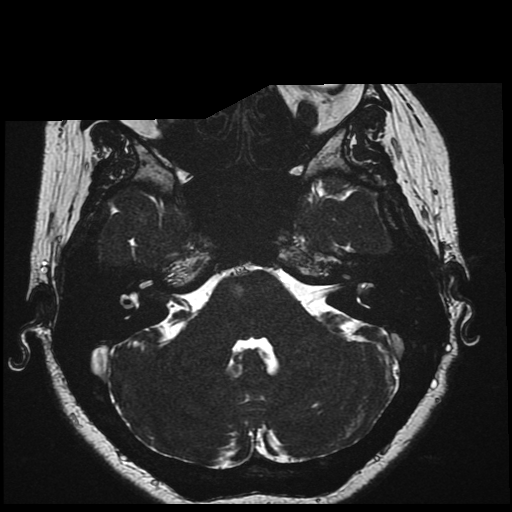
Axial 1.5 T MRI through the temporal bones and posterior fossa of a woman; standard radiological display.
FIESTA, slice 33 of 64 (counted upward, 0.5 mm apart).
Findings:
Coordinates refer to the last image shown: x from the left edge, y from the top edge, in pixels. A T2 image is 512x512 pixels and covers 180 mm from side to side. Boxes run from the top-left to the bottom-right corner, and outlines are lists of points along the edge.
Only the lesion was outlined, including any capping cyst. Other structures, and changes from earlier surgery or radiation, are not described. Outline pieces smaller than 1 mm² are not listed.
There is a right-sided vestibular schwannoma, box (x1=149 y1=290 x2=171 y2=304). On this slice it is 7.9 mm along its longest axis and 4.4 mm across.
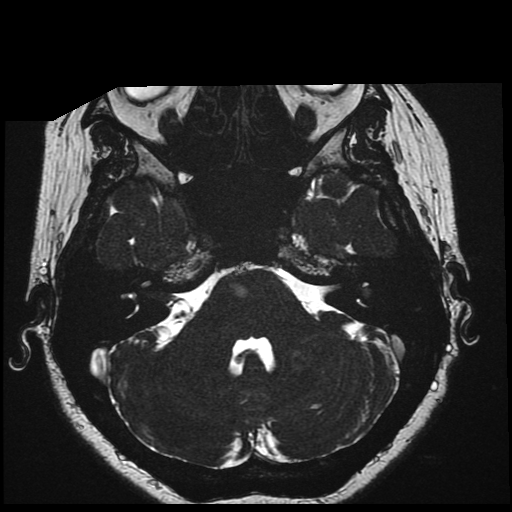
Slice 35 of 64.
Tumor: box (x1=150 y1=290 x2=173 y2=304). On this slice it is 8.5 mm along its longest axis and 4 mm across.
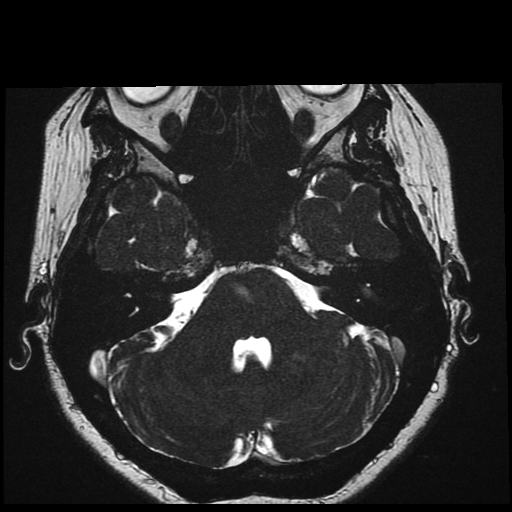
Slice 37 of 64.
Tumor: box (x1=147 y1=292 x2=170 y2=302). On this slice it is 8.5 mm along its longest axis and 3.5 mm across.
IMPRESSION:
These levels pass through most of the tumor, which is 3.5 mm tall in all.